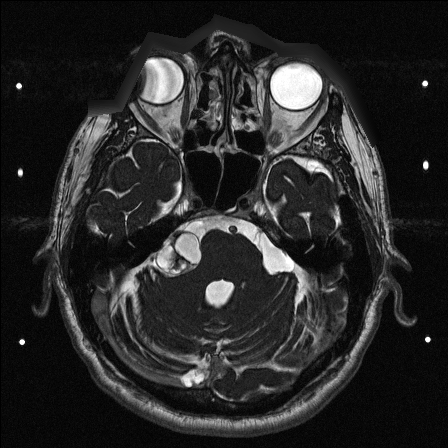
MRI through the posterior fossa, axial plane, 1.5 T. 70-year-old man; planning study for stereotactic radiosurgery. Anterior is up and the patient's left is on the viewer's right.
High-resolution T2-weighted (CISS), slice 32 of 80 (counted upward, 1.5 mm apart).
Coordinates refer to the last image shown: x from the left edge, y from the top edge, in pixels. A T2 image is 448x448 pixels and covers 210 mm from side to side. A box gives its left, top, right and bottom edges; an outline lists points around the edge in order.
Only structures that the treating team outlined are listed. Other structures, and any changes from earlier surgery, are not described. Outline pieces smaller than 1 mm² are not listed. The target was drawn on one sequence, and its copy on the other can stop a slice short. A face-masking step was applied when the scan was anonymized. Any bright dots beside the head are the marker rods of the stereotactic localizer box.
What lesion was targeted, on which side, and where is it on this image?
There is a right-sided vestibular schwannoma, outline (x=197, y=237), (x=201, y=247), (x=201, y=256), (x=198, y=263), (x=191, y=271), (x=179, y=276), (x=167, y=275), (x=160, y=271), (x=155, y=262), (x=156, y=253), (x=169, y=234), (x=179, y=230), (x=191, y=233). Longest in-plane diameter 24 mm, perpendicular width 20 mm.
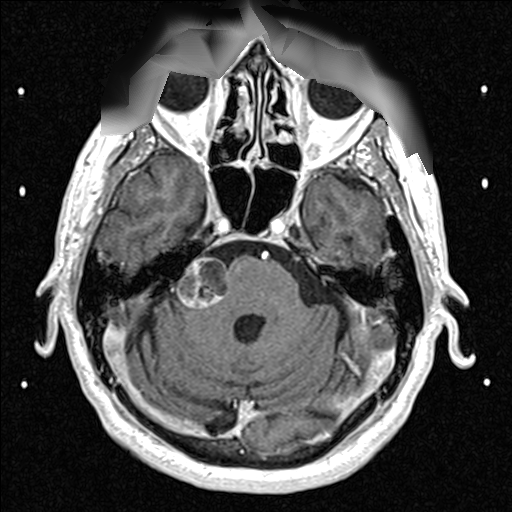
Nearly the same level, contrast-enhanced T1-weighted 3D gradient-echo, slice 38/120.
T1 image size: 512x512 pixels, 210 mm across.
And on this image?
The tumor on this image: outline (x=201, y=257), (x=217, y=260), (x=224, y=264), (x=229, y=281), (x=225, y=295), (x=217, y=303), (x=209, y=308), (x=196, y=309), (x=182, y=304), (x=176, y=289), (x=178, y=280), (x=192, y=261). Longest in-plane diameter 24 mm, perpendicular width 20 mm. Much of its interior does not enhance and looks cystic.
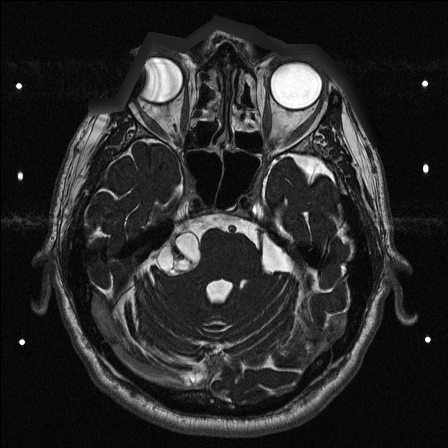
Next slice up, high-resolution T2-weighted (CISS) (33 of 80).
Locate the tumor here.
The tumor on this image: outline (x=197, y=235), (x=201, y=242), (x=202, y=252), (x=198, y=263), (x=191, y=270), (x=185, y=274), (x=171, y=274), (x=164, y=272), (x=159, y=268), (x=156, y=261), (x=156, y=254), (x=162, y=244), (x=168, y=240), (x=171, y=234), (x=175, y=232), (x=190, y=232). Longest in-plane diameter 23 mm, perpendicular width 19 mm.
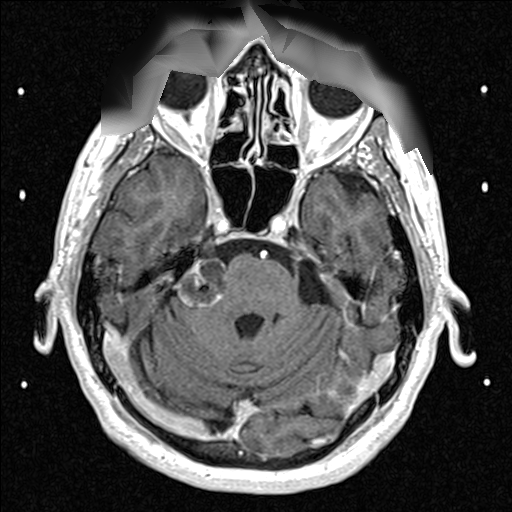
Nearly the same level, contrast-enhanced T1-weighted 3D gradient-echo, slice 39/120.
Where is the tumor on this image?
The tumor on this image: outline (x=199, y=259), (x=216, y=259), (x=222, y=261), (x=229, y=275), (x=229, y=282), (x=224, y=295), (x=217, y=303), (x=206, y=308), (x=186, y=305), (x=176, y=292), (x=177, y=284), (x=183, y=274), (x=191, y=268), (x=194, y=261). Longest in-plane diameter 23 mm, perpendicular width 19 mm. A large part of the lesion stays dark after contrast.
These levels pass through the middle part of the tumor, which is 28 mm tall in all.